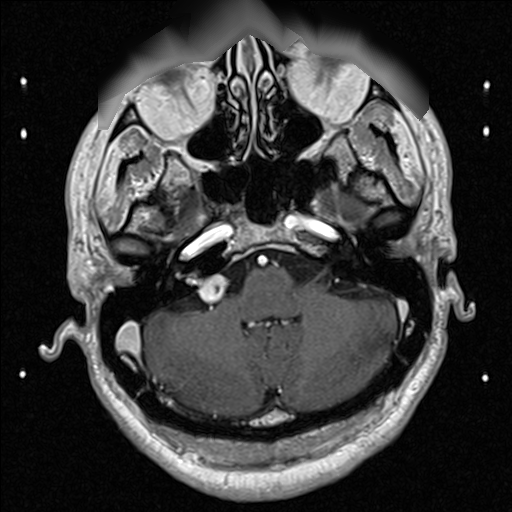
60-year-old man. Axial 1.5 T MRI through the skull base and posterior fossa, done to plan Gamma Knife treatment; right side of the patient on the left.
Contrast-enhanced T1-weighted, slice 33 of 120 (counted upward, 1.5 mm apart).
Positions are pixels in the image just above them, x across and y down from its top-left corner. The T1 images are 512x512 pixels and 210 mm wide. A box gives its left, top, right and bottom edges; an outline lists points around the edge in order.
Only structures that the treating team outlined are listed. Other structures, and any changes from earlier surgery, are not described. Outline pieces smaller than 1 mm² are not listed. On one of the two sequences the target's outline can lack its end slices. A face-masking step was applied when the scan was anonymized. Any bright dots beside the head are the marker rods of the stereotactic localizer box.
Right acoustic neuroma (vestibular schwannoma): outline [195, 279], [205, 280], [217, 274], [223, 276], [228, 281], [221, 299], [212, 304], [205, 302], [201, 298], [198, 292], [200, 288], [199, 286], [196, 286]. It measures 14 x 12 mm on this slice (longest diameter and the width at right angles to it). The lesion enhances.
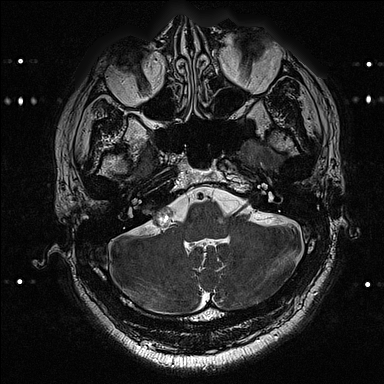
Nearly the same level, T2-weighted 3D turbo spin-echo, slice 14/40.
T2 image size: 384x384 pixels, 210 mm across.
Tumor: outline [174, 214], [169, 225], [162, 228], [157, 227], [154, 223], [151, 218], [153, 216], [152, 214], [150, 214], [148, 210], [152, 210], [161, 207], [168, 206], [174, 211]. It measures 15 x 12 mm on this slice (longest diameter and the width at right angles to it).
This level passes through the lower part of the tumor, which is 14 mm tall in all.